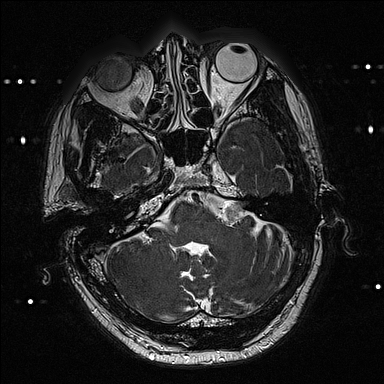
Axial MRI of the head at 1.5 T in a 63-year-old man, acquired for Gamma Knife radiosurgery planning. The patient's right is on the left of the image.
Thin-slice T2-weighted TSE, slice 18 of 40 (counted upward, 1.5 mm apart).
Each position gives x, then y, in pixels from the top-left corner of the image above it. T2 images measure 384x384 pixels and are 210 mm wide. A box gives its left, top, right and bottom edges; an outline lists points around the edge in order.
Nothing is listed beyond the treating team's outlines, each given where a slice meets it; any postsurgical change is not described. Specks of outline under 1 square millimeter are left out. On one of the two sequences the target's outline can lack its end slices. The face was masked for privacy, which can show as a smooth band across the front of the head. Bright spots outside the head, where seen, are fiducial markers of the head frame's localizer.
Acoustic neuroma (vestibular schwannoma) on the left, box {"x1": 221, "y1": 200, "x2": 245, "y2": 223}. It measures 14 x 13 mm on this slice (longest diameter and the width at right angles to it).
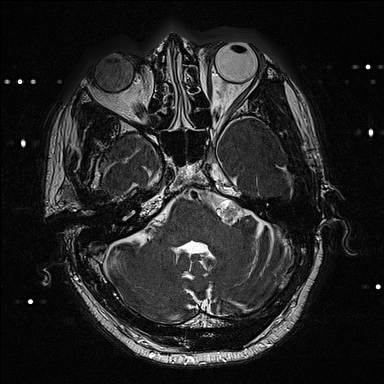
Thin-slice T2-weighted TSE, one slice higher (19/40).
Schwannoma, box {"x1": 220, "y1": 198, "x2": 244, "y2": 224}. It measures 14 x 13 mm on this slice (longest diameter and the width at right angles to it).
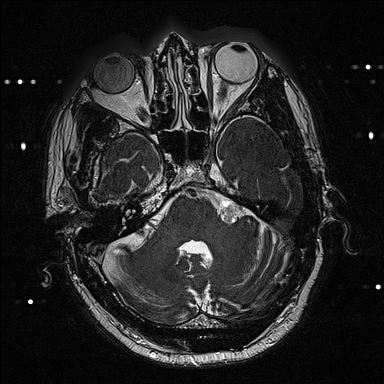
Thin-slice T2-weighted TSE, one slice higher (20/40).
Schwannoma, box {"x1": 220, "y1": 199, "x2": 242, "y2": 223}. It measures 14 x 13 mm on this slice (longest diameter and the width at right angles to it).
These levels pass through the middle part of a left acoustic neuroma (vestibular schwannoma) that spans 14 mm from bottom to top.